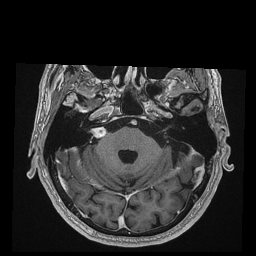
Routine MRI of the internal auditory meatuses and cerebellopontine angles, axial plane, 1.5 T, male patient. The patient's left is on the viewer's right.
Slice 35 of 116, post-gadolinium T1-weighted (1.5 mm spacing, numbered from below).
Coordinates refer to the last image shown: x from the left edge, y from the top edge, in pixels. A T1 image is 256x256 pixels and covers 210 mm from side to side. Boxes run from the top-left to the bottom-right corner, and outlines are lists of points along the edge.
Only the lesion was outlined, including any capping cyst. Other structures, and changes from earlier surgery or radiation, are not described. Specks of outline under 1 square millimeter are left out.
Right vestibular schwannoma (acoustic neuroma): outline (106,128), (104,126), (94,127), (94,128), (91,128), (89,130), (89,132), (92,134), (92,136), (94,138), (100,139), (100,138), (103,138), (107,134). It measures 15 x 12 mm on this slice (longest diameter and the width at right angles to it). It enhances unevenly, with darker areas inside.
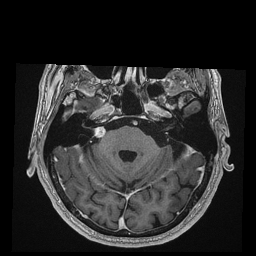
Slice 36 of 116.
Schwannoma, outline (104,126), (93,128), (95,137), (97,137), (97,138), (104,137), (104,135), (106,133), (106,129). It measures 12 x 12 mm on this slice (longest diameter and the width at right angles to it). It enhances and is brighter than brain.
These levels pass through the middle part of the tumor, which is 12 mm tall in all.